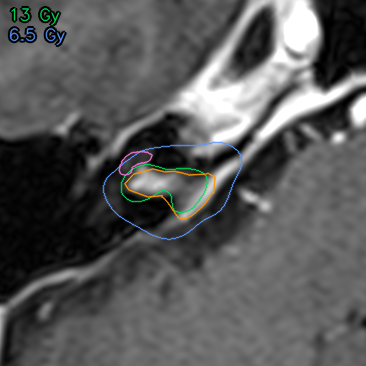
Radiosurgery plan review: outlines and dose lines on magnified axial MRI, field 50 mm wide, radiological orientation. 63-year-old woman.
Lower level, contrast-enhanced T1-weighted 3D gradient-echo.
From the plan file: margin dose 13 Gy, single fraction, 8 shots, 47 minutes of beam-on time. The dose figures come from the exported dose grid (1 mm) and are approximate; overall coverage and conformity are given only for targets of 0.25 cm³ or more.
A right vestibular schwannoma is outlined in orange. The prescription dose of 13 Gy is drawn in green and the 6.5 Gy isodose in blue. The pink line outlines the right cochlea. The prescription line covers about 82% of the target on this slice. Part of the cochlea is inside the 6.5 Gy line here.
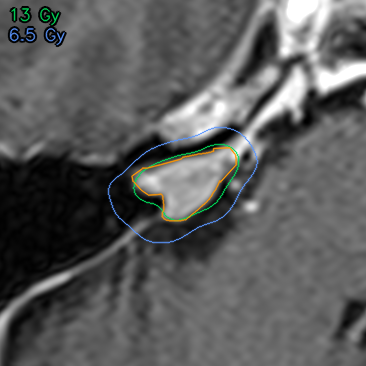
Contrast-enhanced T1-weighted 3D gradient-echo, largest cross-section of the target.
On this slice about 98% of the target is inside the prescription isodose.
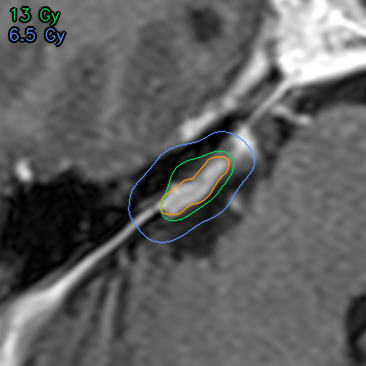
Contrast-enhanced T1-weighted 3D gradient-echo, upper part of the target.
The prescription line encloses essentially the whole target on this slice.
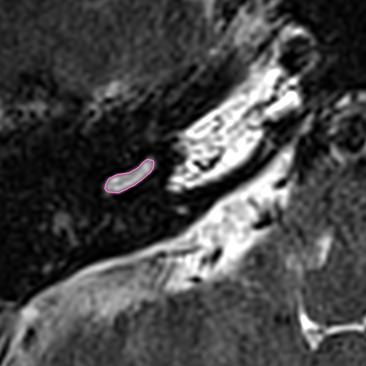
High-resolution T2-weighted, level of the cochlea.
The cochlea lies outside the 6.5 Gy line on this slice.
The target volume is 0.49 cm³ and the prescription isodose volume is 0.61 cm³. Coverage is about 94% and selectivity about 0.76, for a Paddick conformity index of about 0.72. The gradient index is about 3.1. The maximum dose is about 24 Gy, so the prescription falls on the 54% isodose.
Whole-cochlea dose: mean ~5.7 Gy, maximum ~13.4 Gy.